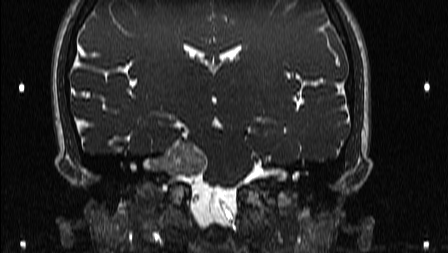
Stereotactic planning MRI (1.5 T), 35-year-old female patient, reformatted in the coronal plane from axial slices. Superior is up; the patient's left is on the viewer's right.
Thin-slice T2-weighted CISS, coronal plane 1 of 3, front to back.
FINDINGS:
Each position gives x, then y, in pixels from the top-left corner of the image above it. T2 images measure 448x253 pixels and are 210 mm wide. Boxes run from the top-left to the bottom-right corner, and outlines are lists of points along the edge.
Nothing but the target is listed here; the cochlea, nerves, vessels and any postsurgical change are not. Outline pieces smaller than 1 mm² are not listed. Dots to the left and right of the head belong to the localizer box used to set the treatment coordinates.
There is a right-sided vestibular schwannoma (acoustic neuroma), box {"x1": 148, "y1": 140, "x2": 208, "y2": 177}. Transverse 28 mm, craniocaudal 17 mm in this plane. Its signal is lower than that of CSF on this sequence.
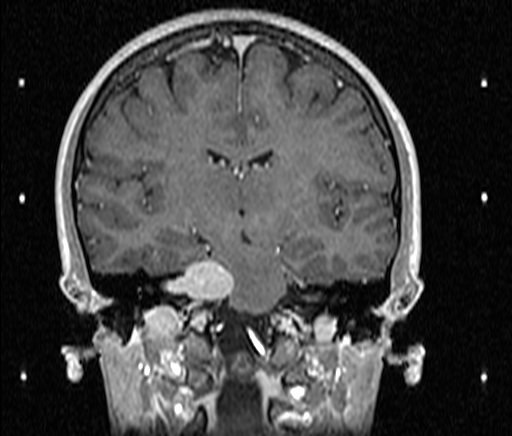
Contrast-enhanced T1-weighted, same coronal plane.
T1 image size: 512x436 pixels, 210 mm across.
Tumor: box {"x1": 166, "y1": 258, "x2": 235, "y2": 300}. Transverse 28 mm, craniocaudal 17 mm in this plane. Enhancement is strong and mostly uniform.
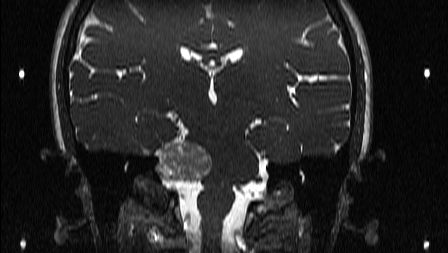
Thin-slice T2-weighted CISS, coronal plane 2 of 3, front to back.
Tumor: box {"x1": 155, "y1": 140, "x2": 212, "y2": 182}. Transverse 27 mm, craniocaudal 20 mm in this plane. Its signal is lower than that of CSF on this sequence.
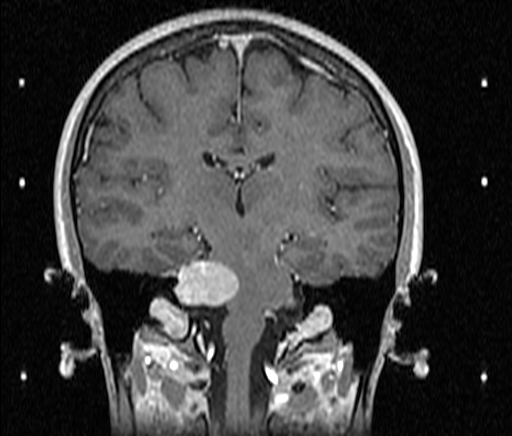
Contrast-enhanced T1-weighted, same coronal plane.
Tumor: box {"x1": 174, "y1": 259, "x2": 239, "y2": 306}. Transverse 27 mm, craniocaudal 19 mm in this plane. The lesion enhances fairly homogeneously.
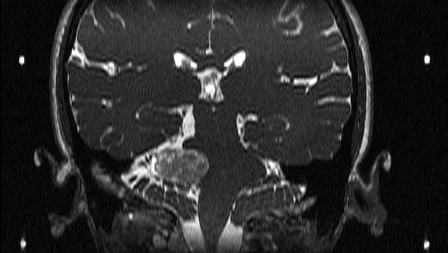
Thin-slice T2-weighted CISS, coronal plane 3 of 3, front to back.
Tumor: box {"x1": 154, "y1": 148, "x2": 209, "y2": 185}. Transverse 26 mm, craniocaudal 17 mm in this plane. It is darker than the cerebrospinal fluid.
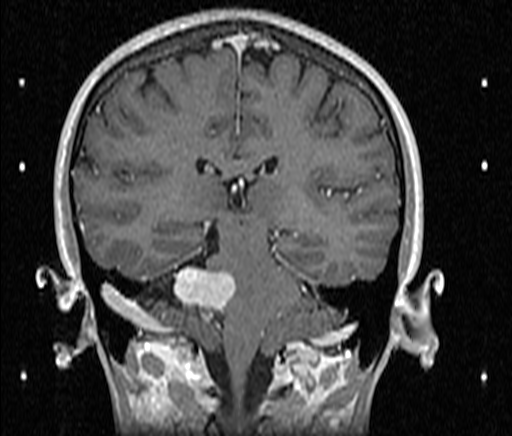
Contrast-enhanced T1-weighted, same coronal plane.
Tumor: box {"x1": 174, "y1": 267, "x2": 236, "y2": 310}. Transverse 25 mm, craniocaudal 18 mm in this plane.
Impression:
From the outlines on all axial T1 slices, the tumor spans 31 mm from side to side, 26 mm from front to back and 21 mm from bottom to top; its volume is 7.3 cm³.